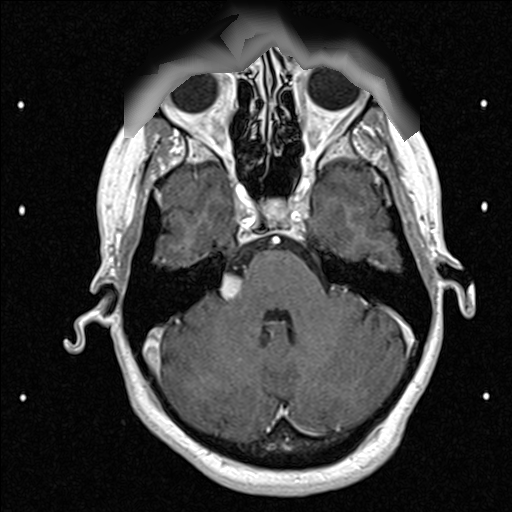
50-year-old woman. Axial 1.5 T MRI through the skull base and posterior fossa, done to plan Gamma Knife treatment; right side of the patient on the left.
Contrast-enhanced T1-weighted 3D gradient-echo image, slice 40/120 from the bottom; slice spacing 1.5 mm.
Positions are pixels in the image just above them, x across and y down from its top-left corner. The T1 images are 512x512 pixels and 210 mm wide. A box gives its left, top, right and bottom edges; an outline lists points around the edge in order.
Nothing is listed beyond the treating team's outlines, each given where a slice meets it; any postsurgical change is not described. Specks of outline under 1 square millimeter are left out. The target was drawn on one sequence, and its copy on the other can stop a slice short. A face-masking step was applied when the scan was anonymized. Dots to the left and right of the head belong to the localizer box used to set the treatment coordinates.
Vestibular schwannoma on the right, outline (226, 274), (234, 274), (243, 281), (239, 292), (233, 300), (228, 301), (226, 300), (223, 297), (220, 290), (224, 275). On this slice it is 11 mm along its longest axis and 8.1 mm across. The lesion enhances fairly homogeneously.
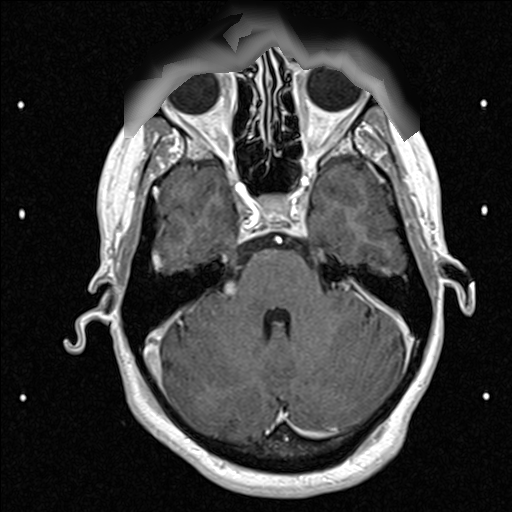
Contrast-enhanced T1-weighted 3D gradient-echo, one slice higher (41/120).
The tumor on this image: box [225, 282, 237, 295]. On this slice it is 5.7 mm along its longest axis and 5.2 mm across. It is bright after contrast. The tumor's outline ends on this slice.
These levels pass through the upper part of the tumor, which is 12 mm tall in all.